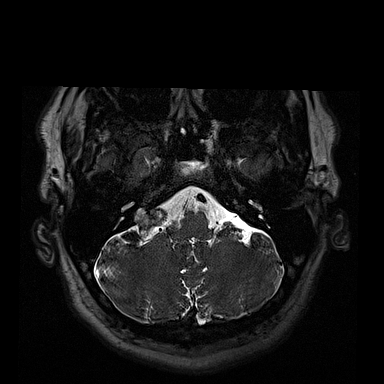
Axial 3 T MRI through the temporal bones and posterior fossa of a man; standard radiological display.
Slice 17 of 60, heavily T2-weighted (0.5 mm spacing, numbered from below).
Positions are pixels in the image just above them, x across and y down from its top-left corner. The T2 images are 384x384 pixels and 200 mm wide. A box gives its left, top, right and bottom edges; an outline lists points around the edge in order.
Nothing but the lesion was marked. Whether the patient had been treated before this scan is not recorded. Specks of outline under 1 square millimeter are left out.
On the patient's right side there is a vestibular schwannoma: outline [134,214], [134,221], [141,228], [141,237], [146,237], [147,233], [150,233], [151,227], [161,225], [168,218], [167,211], [161,208], [152,208], [150,211], [145,211], [143,208], [138,208], [138,210]. It measures 19 x 15 mm on this slice (longest diameter and the width at right angles to it). It is darker than the cerebrospinal fluid.
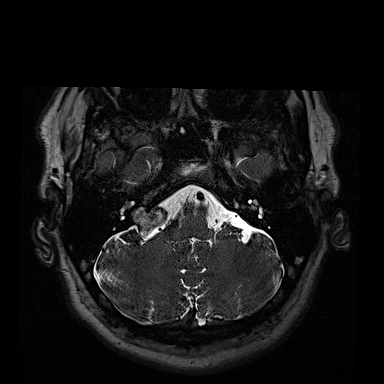
Slice 19 of 60, 1 mm higher.
Tumor: outline [167,209], [156,207], [151,210], [148,210], [147,207], [144,205], [137,206], [132,212], [132,219], [137,224], [139,234], [141,236], [147,236], [151,232], [151,230], [160,226], [168,217]. It measures 20 x 16 mm on this slice (longest diameter and the width at right angles to it). Compared with the bright fluid it appears gray.
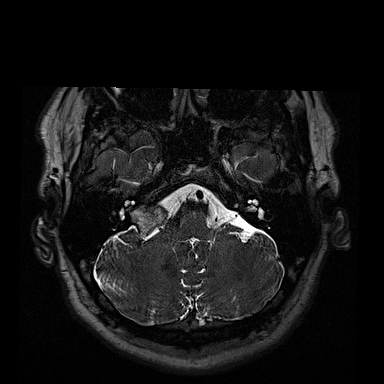
Slice 21 of 60, 1 mm higher.
Tumor: outline [167,209], [165,209], [161,205], [156,205], [152,207], [141,206], [134,211], [130,211], [130,220], [132,224], [137,227], [138,232], [141,234], [142,238], [147,238], [153,230], [160,228], [168,220]. It measures 20 x 17 mm on this slice (longest diameter and the width at right angles to it).
These levels pass through the lower part of a right vestibular schwannoma that spans 22 mm from bottom to top.